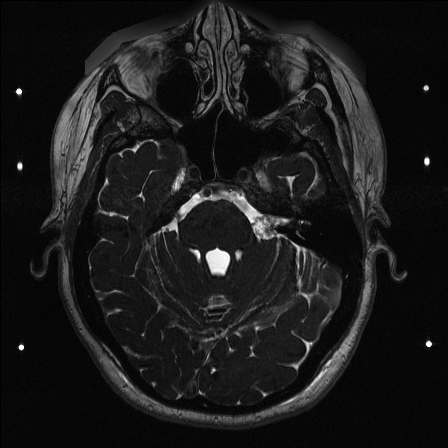
51-year-old woman. Axial 3 T MRI through the skull base and posterior fossa, done to plan Gamma Knife treatment; right side of the patient on the left.
CISS, slice 34 of 80 (counted upward, 1.5 mm apart).
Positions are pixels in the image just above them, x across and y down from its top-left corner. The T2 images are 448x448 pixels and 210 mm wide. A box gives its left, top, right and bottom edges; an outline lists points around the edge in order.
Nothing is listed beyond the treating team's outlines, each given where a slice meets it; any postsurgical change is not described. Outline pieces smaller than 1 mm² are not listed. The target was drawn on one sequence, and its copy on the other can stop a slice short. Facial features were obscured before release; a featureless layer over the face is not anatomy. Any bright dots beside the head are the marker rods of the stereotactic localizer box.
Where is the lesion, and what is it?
There is a left-sided vestibular schwannoma (acoustic neuroma), box x1=252, y1=215, x2=285, y2=240. Longest in-plane diameter 16 mm, perpendicular width 12 mm.
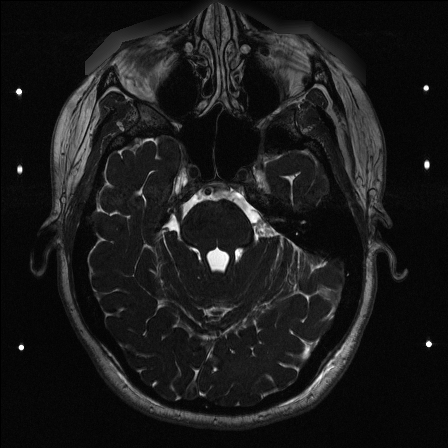
Next slice up, CISS (35 of 80).
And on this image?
Tumor: box x1=255, y1=216, x2=280, y2=238. Longest in-plane diameter 12 mm, perpendicular width 10 mm.
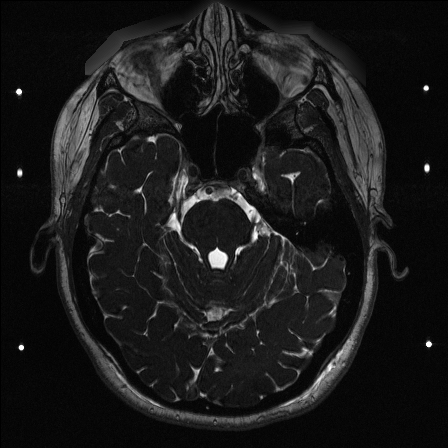
Next slice up, CISS (36 of 80).
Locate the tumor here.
Tumor: box x1=256, y1=222, x2=270, y2=236. Longest in-plane diameter 7.2 mm, perpendicular width 6.4 mm.
These levels pass through the upper part of a left vestibular schwannoma (acoustic neuroma) that spans 12 mm from bottom to top.